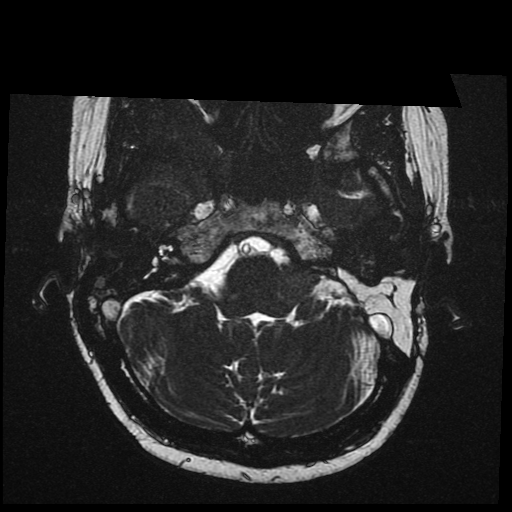
Routine clinical MRI of the inner ear region (axial, 1.5 T), female patient; right side of the patient on the left.
FIESTA, slice 28 of 64 (counted upward, 0.5 mm apart).
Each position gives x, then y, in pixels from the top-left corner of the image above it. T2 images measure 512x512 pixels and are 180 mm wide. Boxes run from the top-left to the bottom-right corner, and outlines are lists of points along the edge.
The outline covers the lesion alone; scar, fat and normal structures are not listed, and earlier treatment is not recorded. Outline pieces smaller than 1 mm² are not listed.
There is a left-sided vestibular schwannoma, outline (283, 264), (279, 267), (279, 283), (275, 293), (281, 295), (291, 305), (297, 305), (320, 282), (320, 276), (312, 270), (300, 265). On this slice it is 17 mm along its longest axis and 15 mm across. Its signal is lower than that of CSF on this sequence.
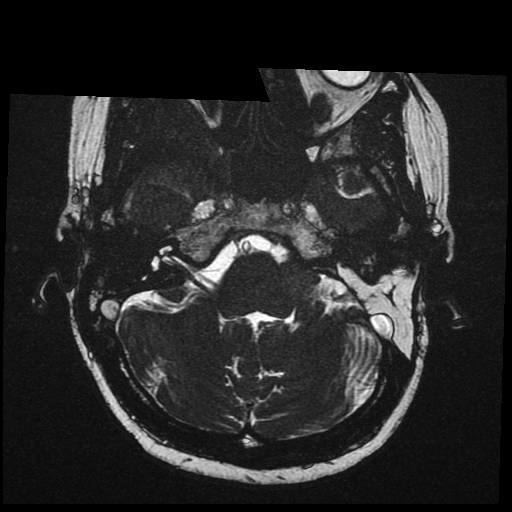
1 mm higher: slice 30/64.
The tumor on this image: outline (289, 258), (287, 262), (282, 264), (282, 269), (280, 271), (280, 287), (285, 295), (294, 298), (302, 298), (304, 295), (308, 294), (315, 285), (320, 283), (320, 276), (318, 276), (309, 267), (303, 265), (298, 258). On this slice it is 15 mm along its longest axis and 14 mm across. It is darker than the cerebrospinal fluid.
These levels pass through the lower part of the tumor, which is 18 mm tall in all.